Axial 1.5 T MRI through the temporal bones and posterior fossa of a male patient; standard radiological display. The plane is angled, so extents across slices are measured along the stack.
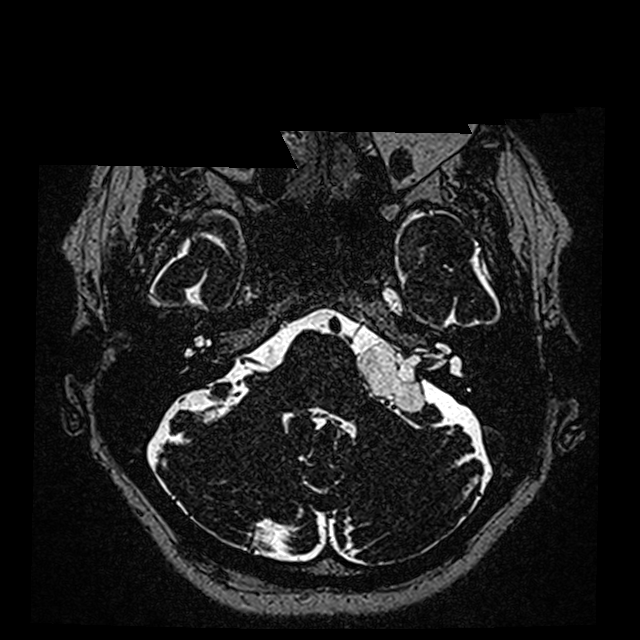
T2-weighted 3D SPACE, slice 36 of 72 (counted upward, 0.6 mm apart).
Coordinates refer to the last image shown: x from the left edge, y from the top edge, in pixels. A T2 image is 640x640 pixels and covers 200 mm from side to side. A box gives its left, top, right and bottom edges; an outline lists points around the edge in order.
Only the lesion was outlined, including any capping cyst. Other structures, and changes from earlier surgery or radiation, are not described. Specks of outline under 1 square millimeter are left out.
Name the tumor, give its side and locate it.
Left vestibular schwannoma: outline [372, 346], [361, 359], [361, 373], [367, 389], [376, 397], [388, 398], [398, 412], [417, 412], [425, 402], [421, 378], [424, 371], [434, 362], [434, 358], [417, 352], [405, 352], [387, 343]. Longest in-plane diameter 25 mm, perpendicular width 23 mm.
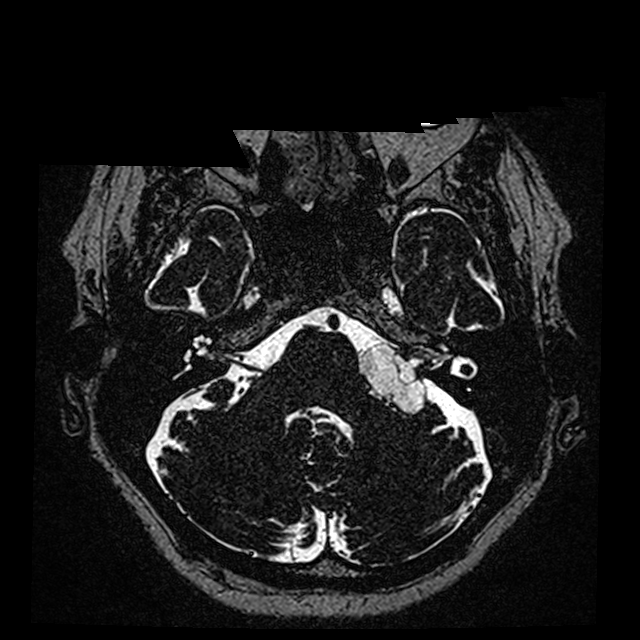
Slice 38 of 72, 1.2 mm higher.
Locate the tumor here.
Schwannoma, outline [375, 344], [362, 355], [362, 366], [370, 385], [401, 413], [416, 414], [425, 405], [423, 378], [430, 369], [431, 355], [421, 349], [399, 350], [387, 342]. Longest in-plane diameter 25 mm, perpendicular width 21 mm.
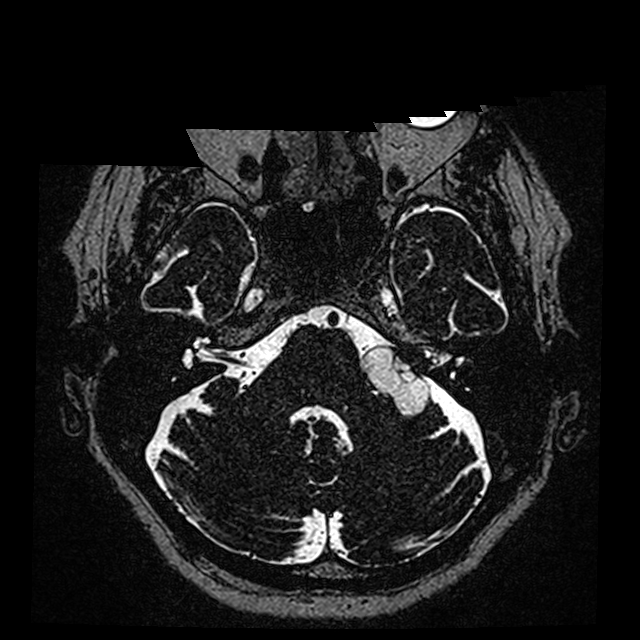
Slice 40 of 72, 1.2 mm higher.
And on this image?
Schwannoma, outline [365, 353], [362, 366], [367, 378], [401, 417], [414, 416], [426, 408], [429, 390], [423, 373], [432, 360], [423, 348], [378, 346]. Longest in-plane diameter 26 mm, perpendicular width 21 mm.
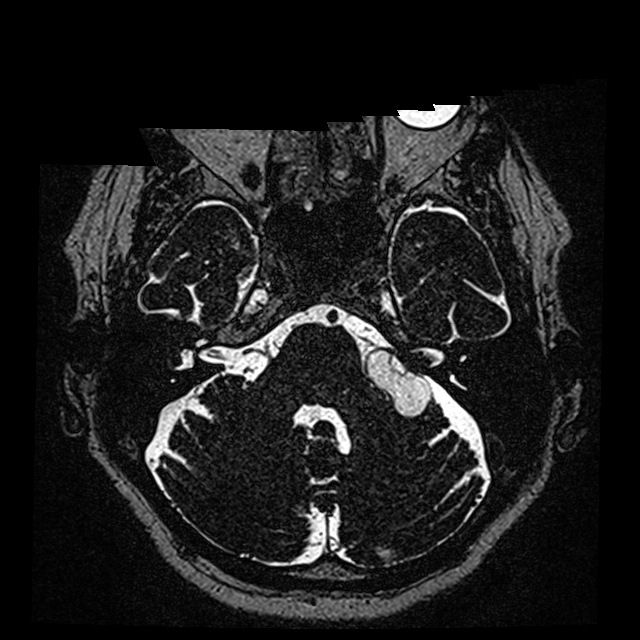
Slice 42 of 72, 1.2 mm higher.
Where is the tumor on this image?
Schwannoma, outline [373, 348], [365, 359], [367, 378], [385, 394], [391, 409], [399, 418], [416, 419], [428, 409], [433, 400], [432, 388], [419, 376], [421, 371], [431, 365], [431, 359], [418, 354], [400, 353], [393, 349]. Longest in-plane diameter 26 mm, perpendicular width 20 mm.
These levels pass through the middle part of a left vestibular schwannoma that spans 20 mm from bottom to top.